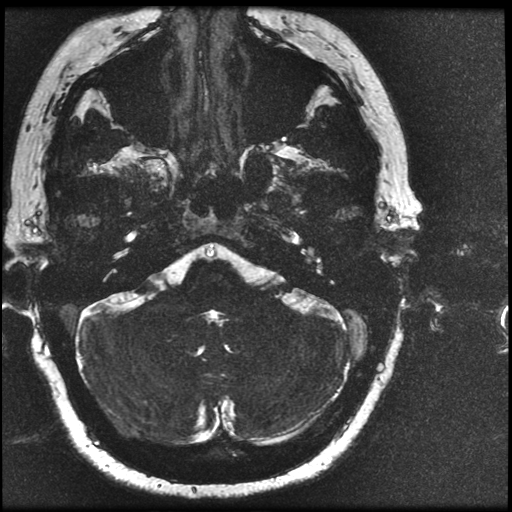
Axial MRI of the internal auditory canals at 1.5 T in a female patient, from routine clinical care. The patient's right is on the left of the image.
High-resolution T2-weighted (FIESTA) image, slice 24/56 from the bottom; slice spacing 0.5 mm.
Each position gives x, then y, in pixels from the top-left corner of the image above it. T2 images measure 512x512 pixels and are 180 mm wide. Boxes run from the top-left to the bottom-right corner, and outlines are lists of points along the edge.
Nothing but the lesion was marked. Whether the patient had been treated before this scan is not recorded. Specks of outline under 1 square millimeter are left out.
Right vestibular schwannoma: box left=154, top=273, right=165, bottom=279. It measures 4.2 x 2.7 mm on this slice (longest diameter and the width at right angles to it). This slice clips the lower edge of the tumor.
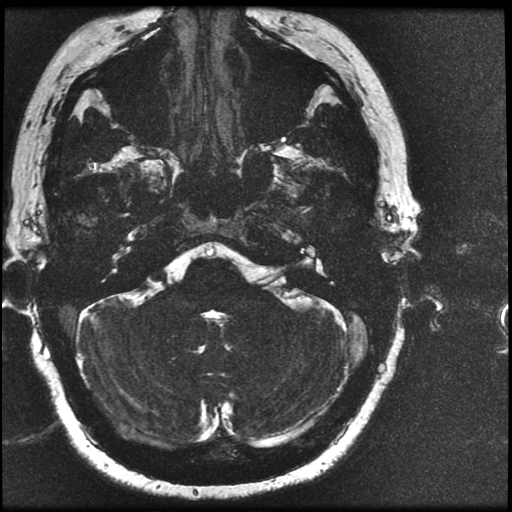
1 mm higher: slice 26/56.
The tumor on this image: box left=152, top=269, right=166, bottom=279. It measures 5.2 x 4.4 mm on this slice (longest diameter and the width at right angles to it).
These levels pass through the lower part of the tumor, which is 7.5 mm tall in all.